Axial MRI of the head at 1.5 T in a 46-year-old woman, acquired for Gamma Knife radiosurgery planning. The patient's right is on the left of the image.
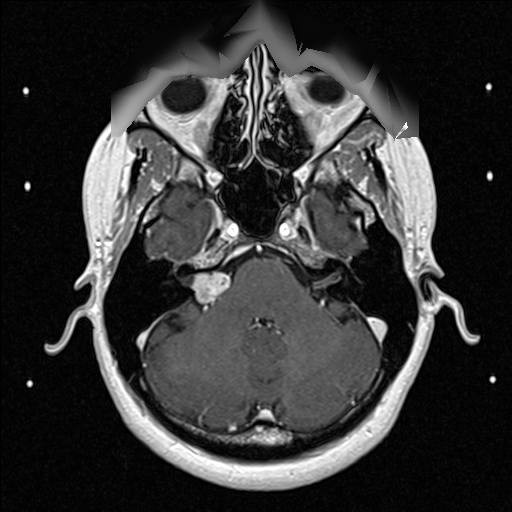
Slice 40 of 120, T1-weighted with contrast (1.5 mm spacing, numbered from below).
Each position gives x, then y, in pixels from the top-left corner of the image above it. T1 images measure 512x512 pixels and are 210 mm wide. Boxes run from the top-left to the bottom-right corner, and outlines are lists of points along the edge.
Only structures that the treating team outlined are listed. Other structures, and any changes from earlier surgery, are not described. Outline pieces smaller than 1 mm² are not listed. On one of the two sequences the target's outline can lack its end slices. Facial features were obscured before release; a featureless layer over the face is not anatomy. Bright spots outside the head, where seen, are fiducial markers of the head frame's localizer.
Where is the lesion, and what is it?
Right vestibular schwannoma: box (x1=191 y1=271 x2=231 y2=304). On this slice it is 17 mm along its longest axis and 13 mm across. It enhances strongly and fairly evenly.
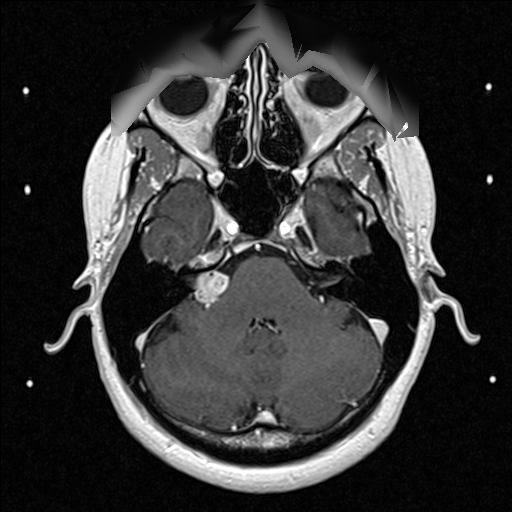
Slice 41 of 120, T1-weighted with contrast.
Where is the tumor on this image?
The tumor on this image: box (x1=194 y1=271 x2=229 y2=304). On this slice it is 16 mm along its longest axis and 13 mm across. It is bright after contrast.
Largest axial size 17 x 13 mm, craniocaudal extent 14 mm, volume 1.2 cm³ (from the T1 outlines on all slices).